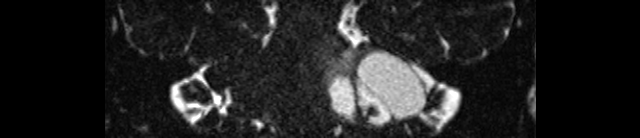
Coronal MRI of the internal auditory canals at 1.5 T in a male patient, from routine clinical care. The patient's right is on the left of the image. These are multiplanar reformats.
Slice 60 of 100, high-resolution T2-weighted (SPACE) (0.4 mm spacing, numbered from anterior to posterior).
Findings:
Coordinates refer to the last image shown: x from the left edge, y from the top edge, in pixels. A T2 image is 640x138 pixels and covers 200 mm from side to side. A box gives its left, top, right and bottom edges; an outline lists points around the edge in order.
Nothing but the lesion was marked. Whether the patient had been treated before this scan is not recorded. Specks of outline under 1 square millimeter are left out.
Left acoustic neuroma (vestibular schwannoma): outline (x=325, y=60), (x=329, y=68), (x=322, y=89), (x=327, y=94), (x=331, y=116), (x=347, y=127), (x=379, y=130), (x=404, y=124), (x=424, y=113), (x=426, y=87), (x=405, y=56), (x=386, y=48), (x=345, y=46). Longest in-plane diameter 35 mm, perpendicular width 28 mm.
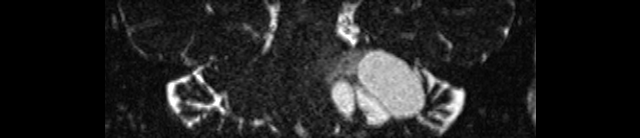
Slice 63 of 100.
Schwannoma, outline (x=326, y=60), (x=330, y=68), (x=326, y=70), (x=323, y=89), (x=330, y=95), (x=335, y=118), (x=346, y=127), (x=380, y=129), (x=405, y=123), (x=423, y=113), (x=427, y=96), (x=423, y=76), (x=404, y=56), (x=385, y=48), (x=341, y=48). Longest in-plane diameter 34 mm, perpendicular width 28 mm.
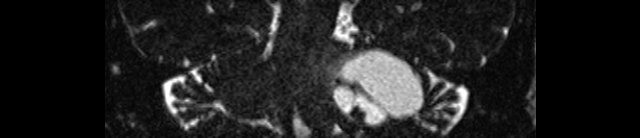
Slice 66 of 100.
Schwannoma, outline (x=330, y=62), (x=332, y=68), (x=328, y=70), (x=325, y=87), (x=338, y=118), (x=346, y=127), (x=395, y=125), (x=421, y=113), (x=426, y=98), (x=423, y=77), (x=405, y=57), (x=384, y=48), (x=344, y=48). Longest in-plane diameter 32 mm, perpendicular width 28 mm.
IMPRESSION:
These levels pass through the middle part of a left acoustic neuroma (vestibular schwannoma) that spans 34 mm from front to back.